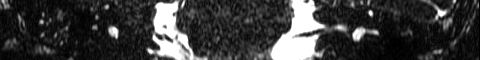
Coronal MRI of the internal auditory canals at 3 T in a woman, from routine clinical care. The patient's right is on the left of the image.
Heavily T2-weighted, slice 26 of 50 (counted from the front, 0.4 mm apart).
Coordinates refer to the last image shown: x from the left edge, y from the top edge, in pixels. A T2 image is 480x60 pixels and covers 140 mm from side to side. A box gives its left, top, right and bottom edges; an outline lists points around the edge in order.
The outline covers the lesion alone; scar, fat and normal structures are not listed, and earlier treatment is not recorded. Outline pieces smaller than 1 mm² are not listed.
Vestibular schwannoma (acoustic neuroma) on the right, outline (123, 21), (127, 25), (129, 31), (133, 33), (134, 37), (152, 37), (151, 33), (152, 31), (154, 31), (155, 26), (152, 25), (152, 23), (146, 22), (144, 17), (127, 16). It measures 9.6 x 6.5 mm on this slice (longest diameter and the width at right angles to it). Its signal is lower than that of CSF on this sequence.
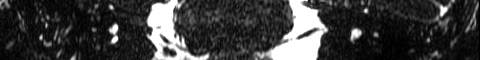
Slice 29 of 50, 1.2 mm further back.
The tumor on this image: box [128, 16, 152, 35]. It measures 8.2 x 5.1 mm on this slice (longest diameter and the width at right angles to it).
These levels pass through the back part of a right vestibular schwannoma (acoustic neuroma) that spans 8 mm from front to back.